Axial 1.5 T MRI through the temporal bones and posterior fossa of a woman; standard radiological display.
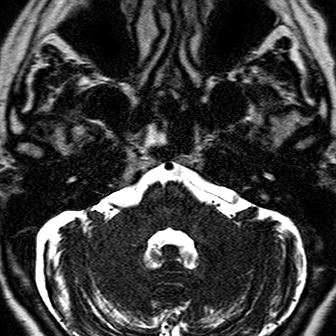
Heavily T2-weighted, slice 13 of 40 (counted upward, 0.7 mm apart).
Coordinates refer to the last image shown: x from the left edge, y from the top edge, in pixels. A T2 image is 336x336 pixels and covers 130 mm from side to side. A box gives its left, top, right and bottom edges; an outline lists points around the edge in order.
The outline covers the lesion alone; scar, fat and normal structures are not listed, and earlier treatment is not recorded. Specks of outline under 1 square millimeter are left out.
On the patient's left side there is a vestibular schwannoma: box [231, 195, 239, 203]. On this slice it is 3.2 mm along its longest axis and 3.2 mm across. The tumor's outline begins on this slice and continues upward.
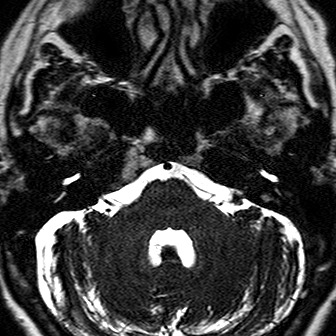
Slice 15 of 40.
Tumor: box [231, 191, 243, 205]. On this slice it is 5.8 mm along its longest axis and 5.3 mm across.
These levels pass through the lower part of a left vestibular schwannoma that spans 9.1 mm from bottom to top.